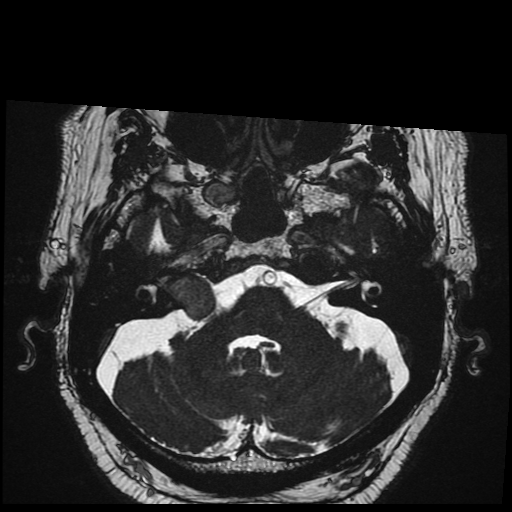
Axial 1.5 T MRI through the temporal bones and posterior fossa of a male patient; standard radiological display.
High-resolution T2-weighted (FIESTA) image, slice 30/72 from the bottom; slice spacing 0.5 mm.
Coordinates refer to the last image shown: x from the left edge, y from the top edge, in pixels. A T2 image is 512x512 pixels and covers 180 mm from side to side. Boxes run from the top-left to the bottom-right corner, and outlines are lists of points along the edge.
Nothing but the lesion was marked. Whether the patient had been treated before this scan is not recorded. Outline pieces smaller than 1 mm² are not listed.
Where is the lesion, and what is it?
Vestibular schwannoma (acoustic neuroma) on the right, box {"x1": 165, "y1": 273, "x2": 215, "y2": 321}. On this slice it is 20 mm along its longest axis and 15 mm across. Compared with the bright fluid it appears gray.
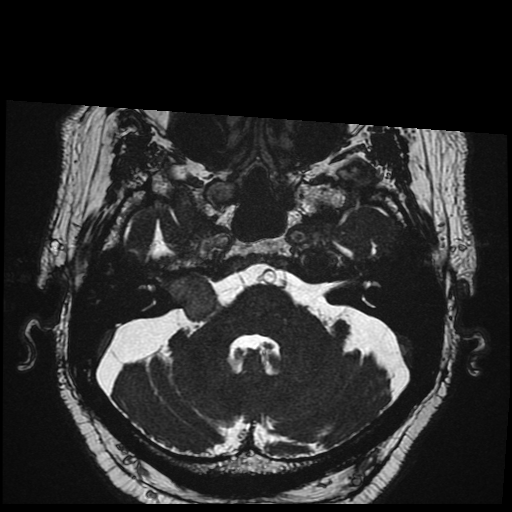
Slice 32 of 72.
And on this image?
Tumor: box {"x1": 162, "y1": 275, "x2": 218, "y2": 322}. On this slice it is 22 mm along its longest axis and 16 mm across.
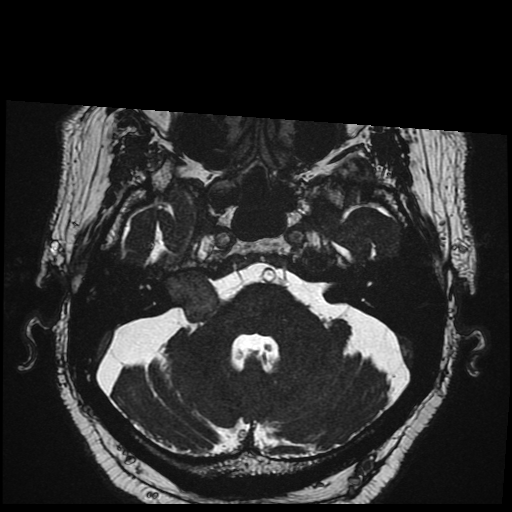
Slice 34 of 72.
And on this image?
Tumor: box {"x1": 165, "y1": 270, "x2": 220, "y2": 322}. On this slice it is 22 mm along its longest axis and 17 mm across.
These levels pass through the middle part of the tumor, which is 12 mm tall in all.